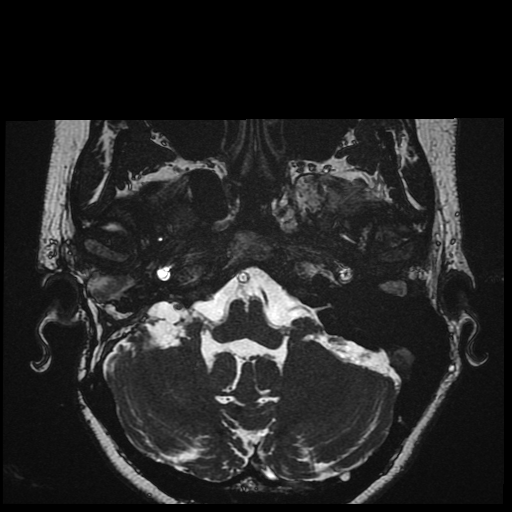
Axial MRI of the internal auditory canals at 1.5 T in a female patient, from routine clinical care. The patient's right is on the left of the image.
Slice 19 of 68, high-resolution T2-weighted (FIESTA) (0.5 mm spacing, numbered from below).
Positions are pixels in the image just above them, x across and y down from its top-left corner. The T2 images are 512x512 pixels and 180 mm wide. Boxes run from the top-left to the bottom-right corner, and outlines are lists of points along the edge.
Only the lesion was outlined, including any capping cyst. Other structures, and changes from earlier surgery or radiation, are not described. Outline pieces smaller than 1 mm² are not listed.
There is a right-sided vestibular schwannoma, box [206, 294, 214, 300]. Longest in-plane diameter 2.9 mm, perpendicular width 2.4 mm.
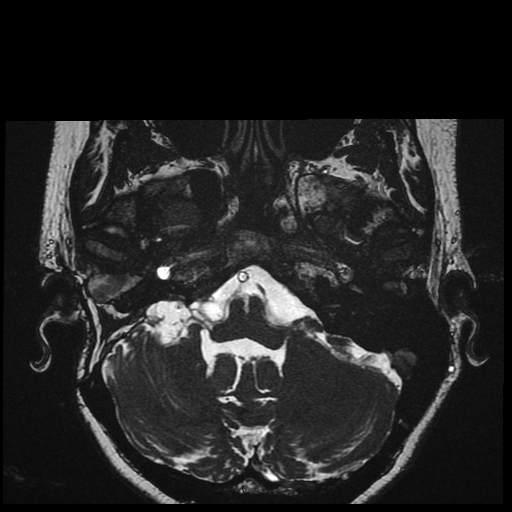
Slice 21 of 68.
The tumor on this image: box [201, 295, 210, 301]. Longest in-plane diameter 3.5 mm, perpendicular width 2.1 mm.
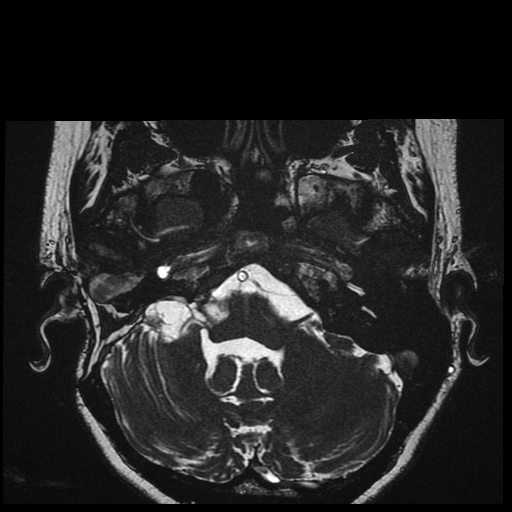
Slice 23 of 68.
The tumor on this image: box [194, 292, 212, 307]. Longest in-plane diameter 7.4 mm, perpendicular width 4.8 mm.
These levels pass through the lower part of a right vestibular schwannoma that spans 10 mm from bottom to top.